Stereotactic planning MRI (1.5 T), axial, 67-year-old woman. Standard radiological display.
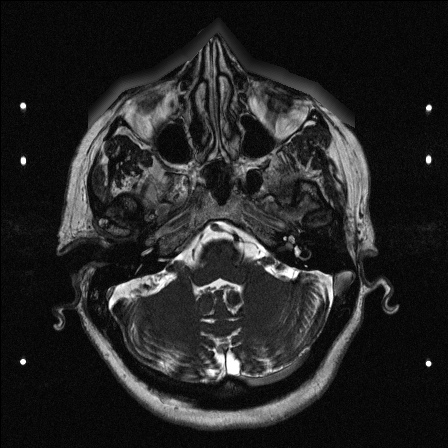
Thin-slice T2-weighted CISS image, slice 36/80 from the bottom; slice spacing 1.5 mm.
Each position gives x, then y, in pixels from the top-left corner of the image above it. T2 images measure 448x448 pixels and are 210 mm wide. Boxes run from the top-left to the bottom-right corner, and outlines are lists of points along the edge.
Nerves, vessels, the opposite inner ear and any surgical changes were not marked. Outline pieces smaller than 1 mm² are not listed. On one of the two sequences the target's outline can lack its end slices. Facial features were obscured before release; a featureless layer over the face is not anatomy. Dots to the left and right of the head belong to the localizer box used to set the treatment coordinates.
Acoustic neuroma (vestibular schwannoma) on the left, box [277, 244, 293, 253]. Longest in-plane diameter 7.5 mm, perpendicular width 3.4 mm.
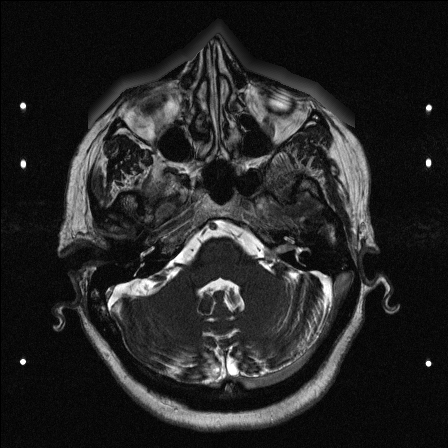
Thin-slice T2-weighted CISS, one slice higher (37/80).
Tumor: outline (294, 247), (293, 249), (277, 255), (271, 260), (268, 260), (265, 259), (263, 253), (264, 250), (268, 250), (269, 248), (285, 245), (287, 244), (291, 244). Longest in-plane diameter 15 mm, perpendicular width 6.3 mm. Its signal is lower than that of CSF on this sequence.
These levels pass through the lower part of a left acoustic neuroma (vestibular schwannoma) that spans 9 mm from bottom to top.